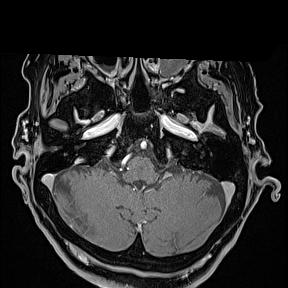
Axial 3 T MRI through the temporal bones and posterior fossa of a female patient; standard radiological display.
Post-gadolinium T1-weighted, slice 13 of 44 (counted upward, 1 mm apart).
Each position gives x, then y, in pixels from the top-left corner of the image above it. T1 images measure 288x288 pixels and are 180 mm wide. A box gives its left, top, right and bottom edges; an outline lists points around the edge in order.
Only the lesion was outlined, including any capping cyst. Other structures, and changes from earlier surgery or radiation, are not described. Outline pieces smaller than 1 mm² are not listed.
There is a left-sided vestibular schwannoma (acoustic neuroma), box {"x1": 182, "y1": 151, "x2": 186, "y2": 155}. Longest in-plane diameter 3.4 mm, perpendicular width 2.5 mm. This slice clips the lower edge of the tumor.
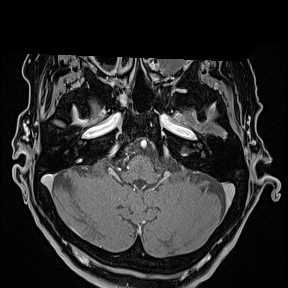
Slice 14 of 44.
Schwannoma, outline (181 148), (181 155), (182 156), (187 156), (188 154), (194 153), (194 150), (189 150), (186 147). Longest in-plane diameter 8.6 mm, perpendicular width 6.1 mm.
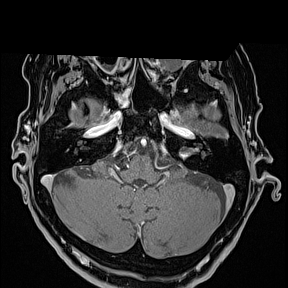
Slice 15 of 44.
Schwannoma, outline (179 156), (183 160), (185 160), (189 155), (199 152), (200 149), (182 147), (179 150). Longest in-plane diameter 14 mm, perpendicular width 8.2 mm. Much of its interior does not enhance and looks cystic.
These levels pass through the lower part of a left vestibular schwannoma (acoustic neuroma) that spans 13 mm from bottom to top.